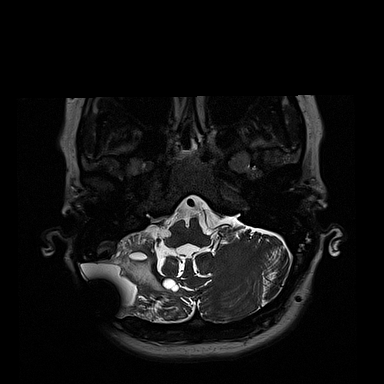
Routine MRI of the internal auditory meatuses and cerebellopontine angles, axial plane, 3 T, female patient. The patient's left is on the viewer's right.
Heavily T2-weighted, slice 16 of 60 (counted upward, 0.5 mm apart).
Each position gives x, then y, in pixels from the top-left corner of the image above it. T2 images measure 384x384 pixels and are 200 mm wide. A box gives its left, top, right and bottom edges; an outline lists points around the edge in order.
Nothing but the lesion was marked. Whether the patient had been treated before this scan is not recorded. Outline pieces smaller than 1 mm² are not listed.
Right acoustic neuroma (vestibular schwannoma): box left=157, top=220, right=166, bottom=227. It measures 5.1 x 3.1 mm on this slice (longest diameter and the width at right angles to it).
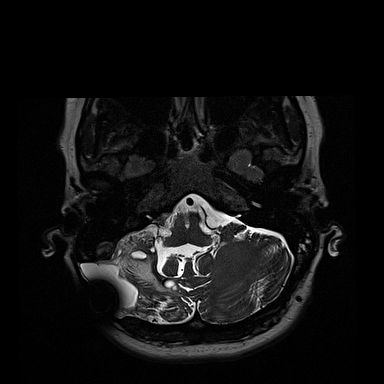
Slice 18 of 60.
Schwannoma, box left=153, top=215, right=166, bottom=226. It measures 7.4 x 6.4 mm on this slice (longest diameter and the width at right angles to it). It is darker than the cerebrospinal fluid.
These levels pass through the lower part of the tumor, which is 20 mm tall in all.